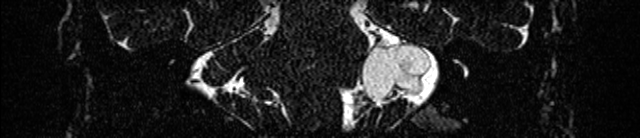
Coronal 1.5 T MRI through the temporal bones and posterior fossa of a man; standard radiological display. The slices were reformatted from a 3D acquisition.
Slice 61 of 100, thin-slice T2-weighted (0.4 mm spacing, numbered from anterior to posterior).
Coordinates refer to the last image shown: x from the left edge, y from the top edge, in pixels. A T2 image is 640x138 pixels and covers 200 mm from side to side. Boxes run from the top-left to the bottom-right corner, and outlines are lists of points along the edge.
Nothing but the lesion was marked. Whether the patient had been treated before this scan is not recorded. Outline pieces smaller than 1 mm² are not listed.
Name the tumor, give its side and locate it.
There is a left-sided vestibular schwannoma, outline (364 53), (365 62), (360 66), (360 83), (366 94), (423 93), (421 77), (429 70), (429 56), (425 52), (425 47), (414 44), (388 46), (386 43), (374 43), (375 47), (370 52). On this slice it is 24 mm along its longest axis and 22 mm across.
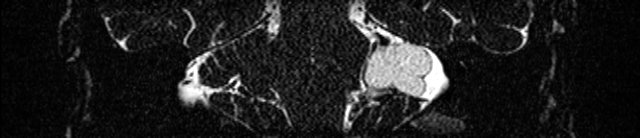
1.2 mm further back: slice 64/100.
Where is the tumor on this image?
Tumor: outline (426 47), (416 44), (397 44), (376 48), (375 51), (367 53), (368 62), (363 67), (362 76), (367 94), (383 95), (386 92), (399 92), (412 97), (423 96), (426 90), (423 78), (432 70), (432 58), (427 53). On this slice it is 24 mm along its longest axis and 21 mm across.
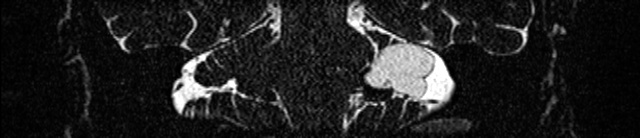
1.2 mm further back: slice 67/100.
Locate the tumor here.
Tumor: outline (370 53), (374 60), (367 67), (364 76), (369 86), (385 86), (386 92), (405 94), (407 98), (423 97), (427 89), (425 77), (433 71), (434 58), (429 54), (427 47), (398 43), (394 46), (378 48), (376 52). On this slice it is 23 mm along its longest axis and 19 mm across.
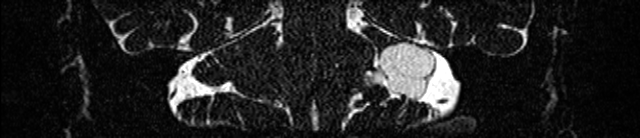
1.2 mm further back: slice 70/100.
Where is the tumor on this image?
Tumor: outline (373 53), (377 61), (373 63), (374 70), (367 77), (371 83), (384 84), (388 88), (387 92), (403 94), (407 98), (423 97), (427 89), (426 79), (433 73), (436 61), (426 47), (398 43), (380 48), (378 52). On this slice it is 22 mm along its longest axis and 18 mm across.
These levels pass through the middle part of the tumor, which measures 29 mm from front to back in all.